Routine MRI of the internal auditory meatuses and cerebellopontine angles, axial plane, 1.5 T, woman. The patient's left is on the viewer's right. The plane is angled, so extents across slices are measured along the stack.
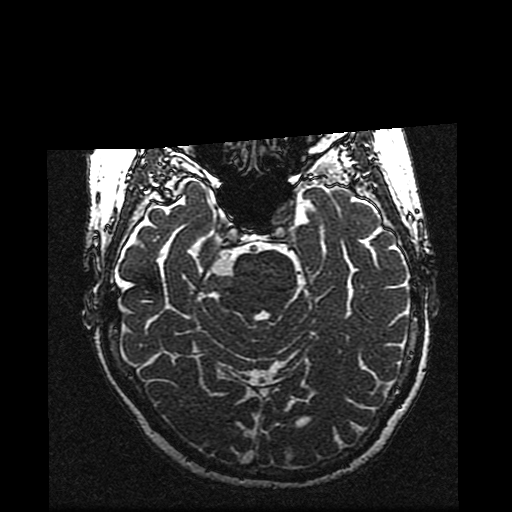
High-resolution T2-weighted (FIESTA), slice 90 of 116 (counted upward, 0.4 mm apart).
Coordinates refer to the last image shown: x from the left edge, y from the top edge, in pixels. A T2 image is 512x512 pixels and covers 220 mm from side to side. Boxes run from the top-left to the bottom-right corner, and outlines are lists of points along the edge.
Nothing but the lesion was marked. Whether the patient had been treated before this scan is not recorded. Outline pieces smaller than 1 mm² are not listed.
There is a right-sided vestibular schwannoma, box [203, 259, 236, 294]. It measures 18 x 14 mm on this slice (longest diameter and the width at right angles to it).
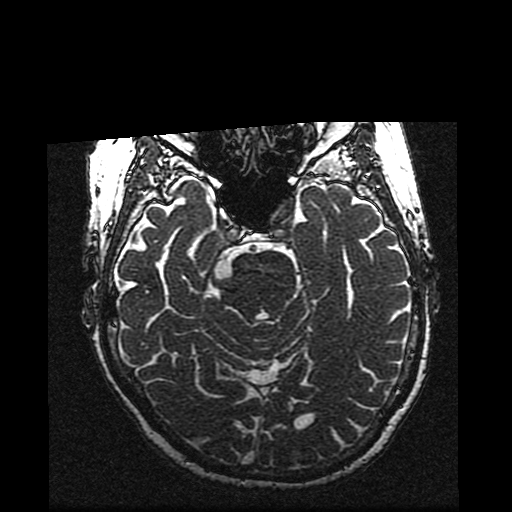
1.2 mm higher: slice 93/116.
Schwannoma, box [212, 258, 232, 289]. It measures 13 x 9.2 mm on this slice (longest diameter and the width at right angles to it).
These levels pass through the upper part of a right vestibular schwannoma that spans 22 mm from bottom to top.